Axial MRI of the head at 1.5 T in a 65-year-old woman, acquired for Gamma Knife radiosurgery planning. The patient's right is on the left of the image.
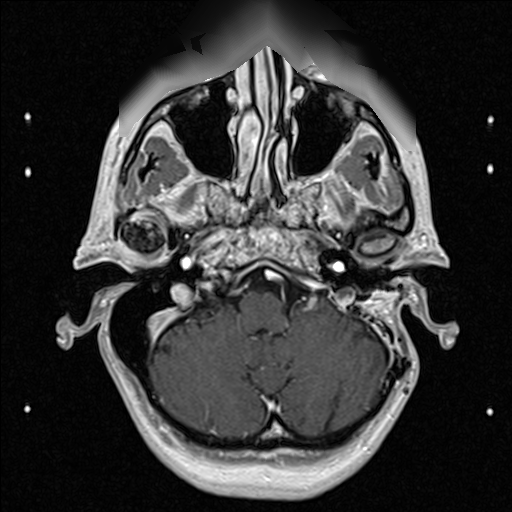
T1-weighted with contrast image, slice 31/120 from the bottom; slice spacing 1.5 mm.
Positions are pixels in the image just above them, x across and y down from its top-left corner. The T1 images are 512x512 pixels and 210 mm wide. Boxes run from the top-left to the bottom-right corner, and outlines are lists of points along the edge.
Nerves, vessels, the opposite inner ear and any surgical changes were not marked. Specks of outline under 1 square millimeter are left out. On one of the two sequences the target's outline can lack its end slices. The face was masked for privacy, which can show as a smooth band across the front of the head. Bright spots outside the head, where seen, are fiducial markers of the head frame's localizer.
On the patient's left side there is a vestibular schwannoma: box {"x1": 307, "y1": 297, "x2": 317, "y2": 309}. It measures 5.6 x 3 mm on this slice (longest diameter and the width at right angles to it). The lesion enhances. This slice clips the lower edge of the tumor.
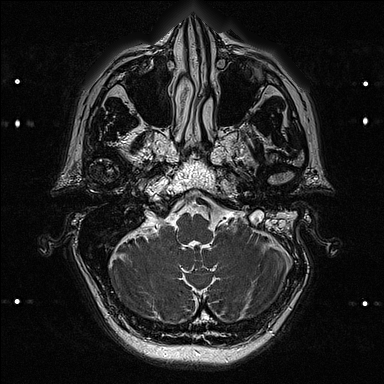
The matching thin-slice T2-weighted TSE slice (9 of 40).
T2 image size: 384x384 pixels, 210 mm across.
Tumor: box {"x1": 227, "y1": 216, "x2": 235, "y2": 226}. It measures 5.9 x 3.2 mm on this slice (longest diameter and the width at right angles to it).
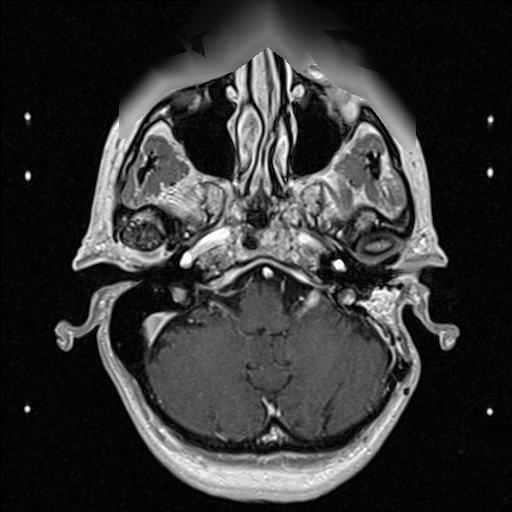
Slice 32 of 120, T1-weighted with contrast.
Tumor: box {"x1": 306, "y1": 290, "x2": 320, "y2": 308}. It measures 8 x 4.8 mm on this slice (longest diameter and the width at right angles to it). It enhances strongly and fairly evenly.
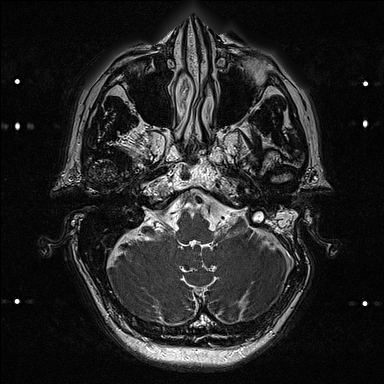
The matching thin-slice T2-weighted TSE slice (10 of 40).
Tumor: box {"x1": 226, "y1": 212, "x2": 237, "y2": 226}. It measures 8.1 x 5.1 mm on this slice (longest diameter and the width at right angles to it).
These levels pass through the lower part of a left vestibular schwannoma that spans 24 mm from bottom to top.